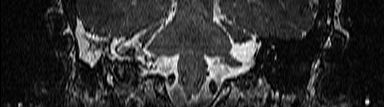
57-year-old male patient. Coronal views rebuilt from the axial 3D planning MRI (1.5 T), patient's right on the left.
T2-weighted 3D turbo spin-echo, coronal plane.
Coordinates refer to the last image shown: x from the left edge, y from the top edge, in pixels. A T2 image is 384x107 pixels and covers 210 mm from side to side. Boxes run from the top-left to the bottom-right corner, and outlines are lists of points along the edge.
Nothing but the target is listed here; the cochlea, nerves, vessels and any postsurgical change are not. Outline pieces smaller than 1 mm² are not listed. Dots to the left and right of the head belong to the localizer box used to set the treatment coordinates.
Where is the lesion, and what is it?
Right vestibular schwannoma (acoustic neuroma): box {"left": 116, "top": 44, "right": 150, "bottom": 63}. It measures 19 mm from side to side and 10 mm from top to bottom in this plane.
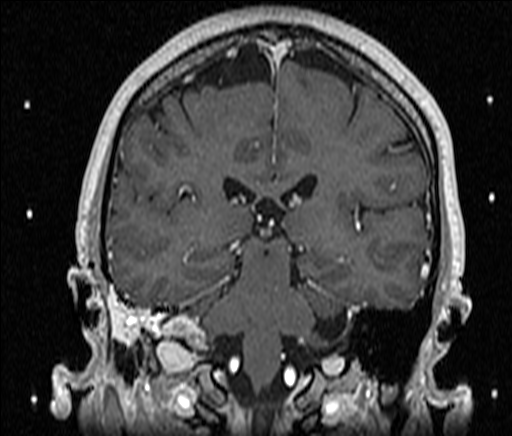
The same plane, T1-weighted with contrast.
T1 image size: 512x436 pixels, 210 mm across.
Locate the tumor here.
Tumor: box {"left": 161, "top": 317, "right": 206, "bottom": 342}. It measures 18 mm from side to side and 10 mm from top to bottom in this plane. The enhancement is patchy, and part of the lesion stays darker.
From the outlines on all axial T1 slices, the tumor spans 20 mm from side to side, 13 mm from front to back and 10 mm from bottom to top; its volume is 1.0 cm³.